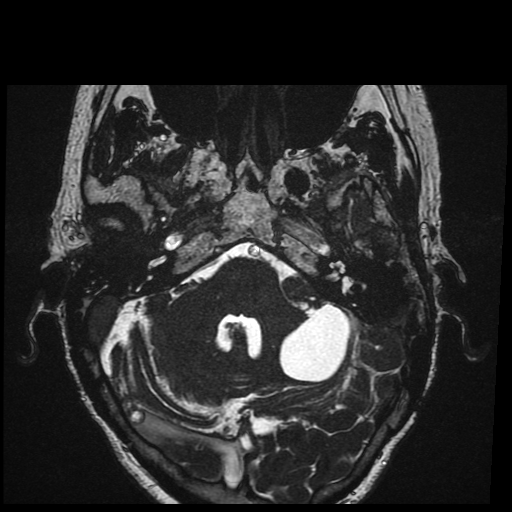
Axial 1.5 T MRI through the temporal bones and posterior fossa of a female patient; standard radiological display.
Slice 40 of 72, FIESTA (0.5 mm spacing, numbered from below).
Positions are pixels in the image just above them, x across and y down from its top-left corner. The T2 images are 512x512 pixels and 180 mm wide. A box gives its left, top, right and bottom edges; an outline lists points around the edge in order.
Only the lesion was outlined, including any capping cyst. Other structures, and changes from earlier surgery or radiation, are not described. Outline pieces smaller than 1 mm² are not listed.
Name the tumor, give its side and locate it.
Vestibular schwannoma on the left, outline (292, 275), (282, 281), (281, 293), (294, 305), (308, 303), (308, 320), (285, 340), (278, 354), (279, 364), (289, 377), (305, 381), (326, 380), (347, 354), (349, 318), (339, 308), (326, 304), (306, 281). It measures 39 x 28 mm on this slice (longest diameter and the width at right angles to it).
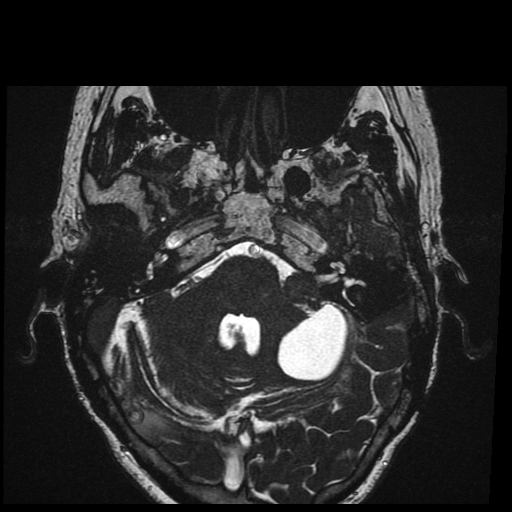
Slice 42 of 72.
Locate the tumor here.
The tumor on this image: outline (294, 273), (285, 279), (285, 298), (297, 305), (306, 305), (309, 318), (284, 336), (279, 348), (279, 364), (291, 376), (322, 379), (335, 367), (341, 355), (345, 317), (338, 308), (324, 301), (313, 276). It measures 38 x 27 mm on this slice (longest diameter and the width at right angles to it).
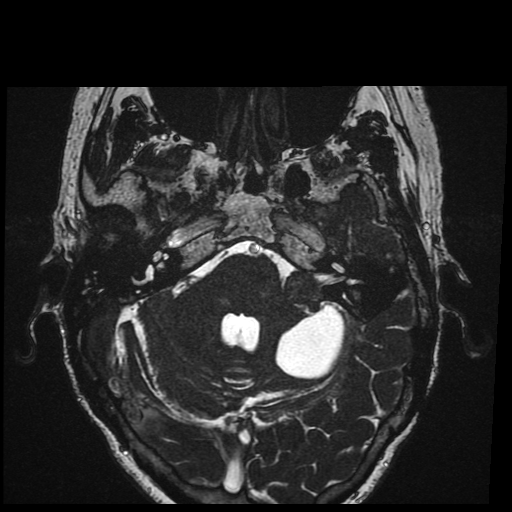
Slice 44 of 72.
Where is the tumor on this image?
The tumor on this image: outline (292, 272), (284, 283), (284, 298), (289, 303), (305, 306), (309, 315), (279, 339), (276, 361), (292, 375), (320, 376), (333, 365), (340, 351), (343, 313), (321, 295), (317, 278), (312, 272). It measures 38 x 27 mm on this slice (longest diameter and the width at right angles to it).
These levels pass through the middle part of a left vestibular schwannoma that spans 30 mm from bottom to top.